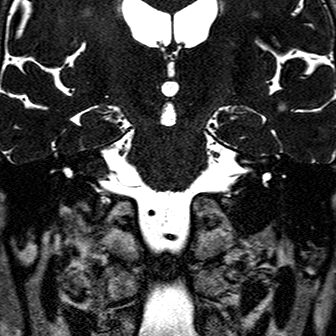
Routine clinical MRI of the inner ear region (coronal, 1.5 T), male patient; right side of the patient on the left.
High-resolution T2-weighted (DRIVE), slice 23 of 40 (counted from the front, 0.7 mm apart).
Findings:
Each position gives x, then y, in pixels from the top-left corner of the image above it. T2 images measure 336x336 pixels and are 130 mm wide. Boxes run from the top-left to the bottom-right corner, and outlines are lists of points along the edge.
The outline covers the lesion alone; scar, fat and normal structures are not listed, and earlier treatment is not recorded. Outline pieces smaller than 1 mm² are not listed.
On the patient's right side there is an acoustic neuroma (vestibular schwannoma): box (x1=82 y1=158 x2=110 y2=178). It measures 11 x 9.1 mm on this slice (longest diameter and the width at right angles to it). Its signal is lower than that of CSF on this sequence.
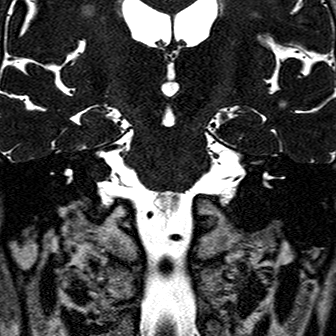
Slice 25 of 40, 1.4 mm further back.
Schwannoma, box (x1=85 y1=158 x2=111 y2=181). It measures 10 x 9 mm on this slice (longest diameter and the width at right angles to it).
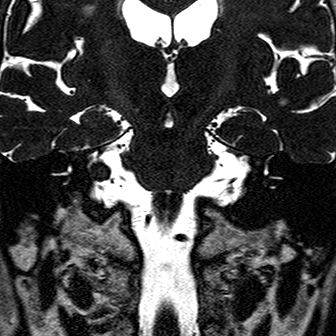
Slice 27 of 40, 1.4 mm further back.
Schwannoma, box (x1=89 y1=162 x2=111 y2=181). It measures 8.6 x 7.5 mm on this slice (longest diameter and the width at right angles to it). Compared with the bright fluid it appears gray.
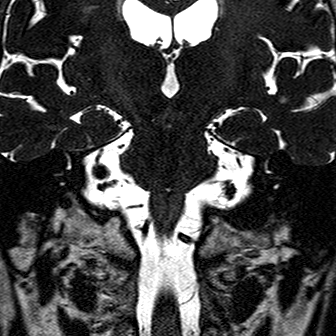
Slice 29 of 40, 1.4 mm further back.
Schwannoma, box (x1=94 y1=165 x2=108 y2=179). It measures 7.1 x 6 mm on this slice (longest diameter and the width at right angles to it).
Summary:
These levels pass through the back part of the tumor, which measures 11 mm from front to back in all.